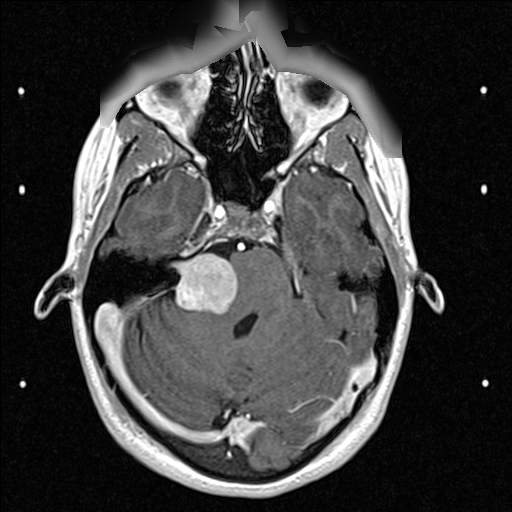
35-year-old woman. Axial 1.5 T MRI through the skull base and posterior fossa, done to plan Gamma Knife treatment; right side of the patient on the left.
Contrast-enhanced T1-weighted, slice 44 of 120 (counted upward, 1.5 mm apart).
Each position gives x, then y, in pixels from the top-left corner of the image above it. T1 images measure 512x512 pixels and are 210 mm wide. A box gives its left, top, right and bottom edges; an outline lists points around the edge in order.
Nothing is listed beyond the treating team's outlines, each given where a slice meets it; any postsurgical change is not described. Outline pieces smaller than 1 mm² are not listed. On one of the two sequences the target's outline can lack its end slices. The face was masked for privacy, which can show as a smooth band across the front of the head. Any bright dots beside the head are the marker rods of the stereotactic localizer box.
Acoustic neuroma (vestibular schwannoma) on the right, box {"x1": 173, "y1": 254, "x2": 238, "y2": 314}. On this slice it is 29 mm along its longest axis and 27 mm across. Enhancement is strong and mostly uniform.
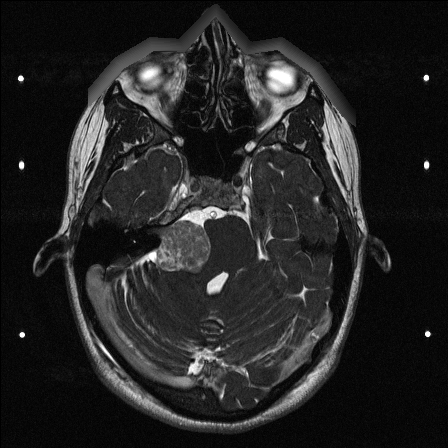
The matching CISS slice (31 of 80).
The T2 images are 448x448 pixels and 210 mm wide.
Tumor: box {"x1": 156, "y1": 221, "x2": 210, "y2": 273}. On this slice it is 28 mm along its longest axis and 27 mm across. Compared with the bright fluid it appears gray.
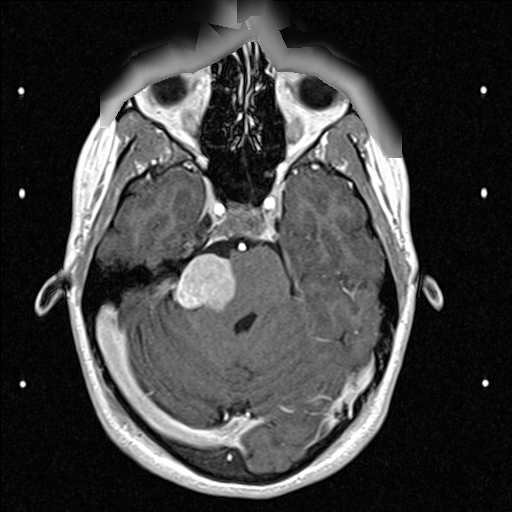
Slice 45 of 120, contrast-enhanced T1-weighted.
Tumor: box {"x1": 175, "y1": 254, "x2": 236, "y2": 311}. On this slice it is 27 mm along its longest axis and 24 mm across.
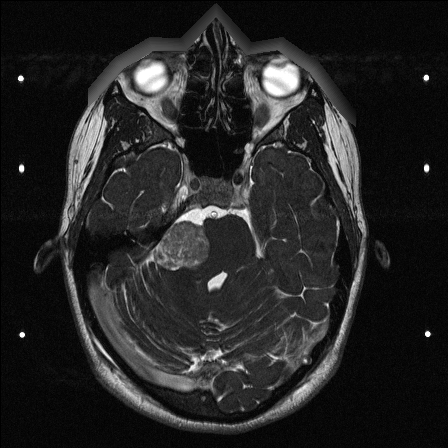
The matching CISS slice (32 of 80).
Tumor: box {"x1": 156, "y1": 221, "x2": 208, "y2": 269}. On this slice it is 26 mm along its longest axis and 23 mm across. Its signal is lower than that of CSF on this sequence.
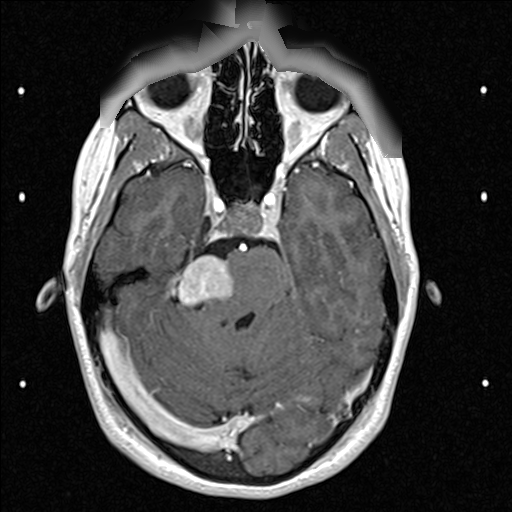
Slice 46 of 120, contrast-enhanced T1-weighted.
Tumor: box {"x1": 178, "y1": 255, "x2": 233, "y2": 306}. On this slice it is 24 mm along its longest axis and 22 mm across.
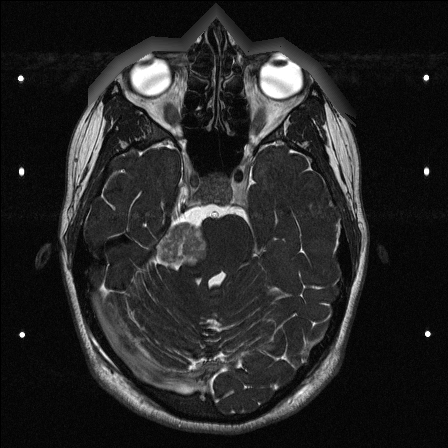
The matching CISS slice (33 of 80).
Tumor: box {"x1": 159, "y1": 223, "x2": 206, "y2": 265}. On this slice it is 24 mm along its longest axis and 21 mm across.
These levels pass through the upper part of the tumor, which is 21 mm tall in all.